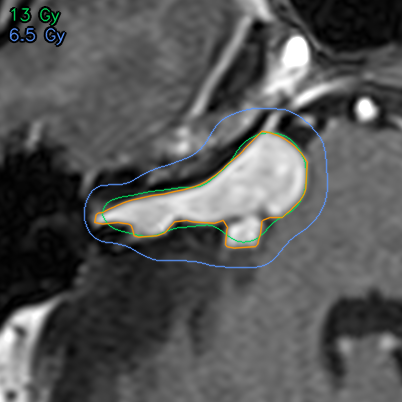
Radiosurgery plan review: outlines and dose lines on magnified axial MRI, field 55 mm wide, radiological orientation. 45-year-old female patient.
Level of the largest cross-section, post-gadolinium T1-weighted.
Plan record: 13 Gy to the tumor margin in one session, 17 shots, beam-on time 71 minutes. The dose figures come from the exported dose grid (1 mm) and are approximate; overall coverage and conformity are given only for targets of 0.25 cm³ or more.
Orange: the target, a right vestibular schwannoma (acoustic neuroma). Green: the 13 Gy prescription isodose line. Blue: the 6.5 Gy line, half the prescription. The prescription line covers about 96% of the target on this slice.
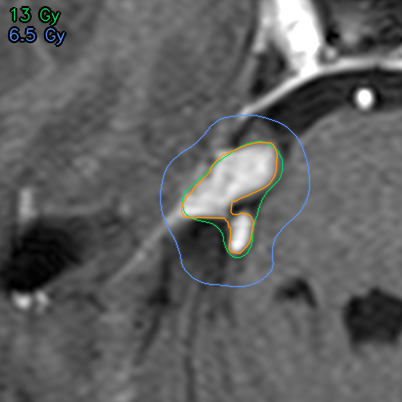
Upper level, post-gadolinium T1-weighted.
Here practically all of the target lies within the prescription isodose.
The target volume is 1.8 cm³ and the prescription isodose volume is 2.0 cm³. Coverage is about 93% and selectivity about 0.84, for a Paddick conformity index of about 0.77. The gradient index is about 3.1. The maximum dose is about 27 Gy, so the prescription falls on the 49% isodose.